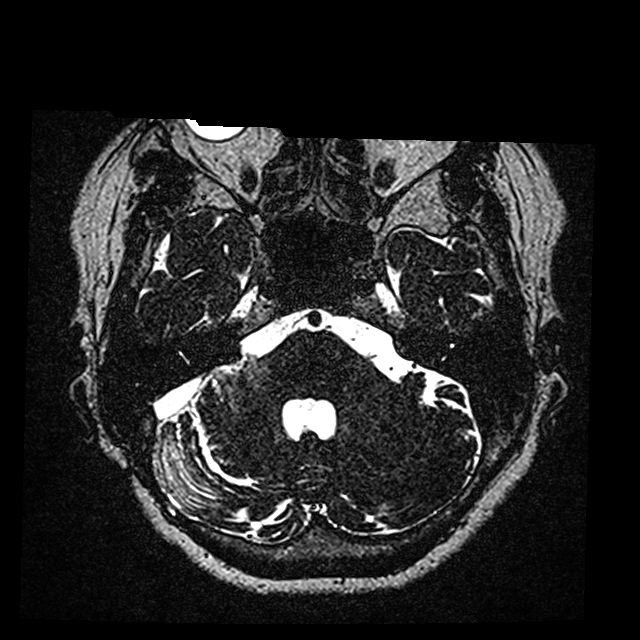
Axial MRI of the internal auditory canals at 1.5 T in a woman, from routine clinical care. The patient's right is on the left of the image.
T2-weighted 3D SPACE, slice 49 of 72 (counted upward, 0.6 mm apart).
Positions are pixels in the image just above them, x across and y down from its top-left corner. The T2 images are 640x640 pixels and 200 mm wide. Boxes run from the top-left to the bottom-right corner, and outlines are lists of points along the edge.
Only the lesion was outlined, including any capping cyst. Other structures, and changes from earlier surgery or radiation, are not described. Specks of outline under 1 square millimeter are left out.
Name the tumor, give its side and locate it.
Right vestibular schwannoma (acoustic neuroma): box (x1=226 y1=346 x2=240 y2=362). It measures 6.6 x 4.2 mm on this slice (longest diameter and the width at right angles to it).
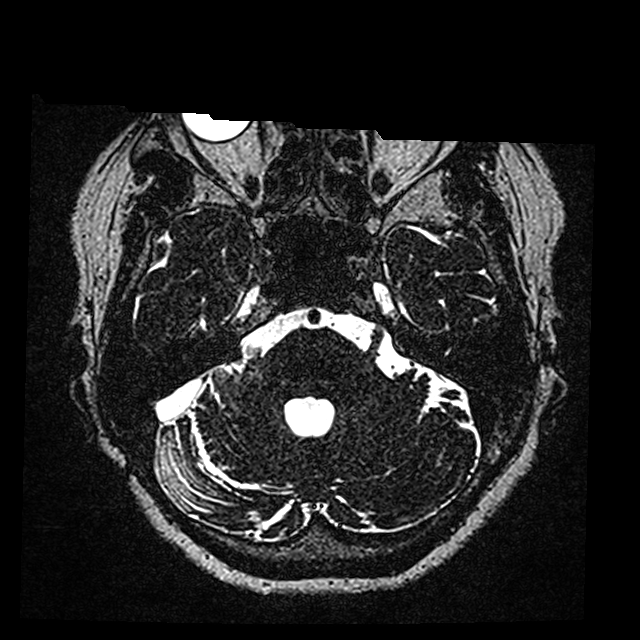
1.2 mm higher: slice 51/72.
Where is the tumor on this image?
Tumor: box (x1=227 y1=347 x2=242 y2=362). It measures 5.9 x 3.6 mm on this slice (longest diameter and the width at right angles to it).
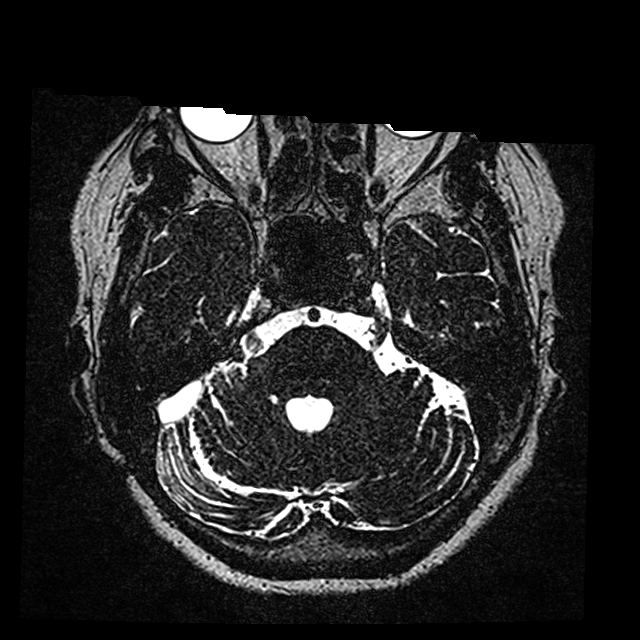
1.2 mm higher: slice 53/72.
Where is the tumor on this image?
Tumor: box (x1=231 y1=345 x2=243 y2=361). It measures 5.3 x 3.9 mm on this slice (longest diameter and the width at right angles to it). This slice clips the upper edge of the tumor.
These levels pass through the upper part of the tumor, which is 10 mm tall in all.